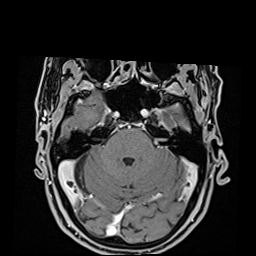
Axial 1.5 T MRI through the temporal bones and posterior fossa of a male patient; standard radiological display.
Post-gadolinium T1-weighted, slice 33 of 64 (counted upward, 0.8 mm apart).
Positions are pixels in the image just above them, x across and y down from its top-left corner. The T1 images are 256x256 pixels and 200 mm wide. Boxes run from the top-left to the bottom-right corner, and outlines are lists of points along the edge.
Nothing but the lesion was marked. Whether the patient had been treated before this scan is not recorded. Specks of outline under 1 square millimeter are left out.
Vestibular schwannoma on the left, box [154, 138, 167, 145]. It measures 11 x 5.8 mm on this slice (longest diameter and the width at right angles to it).
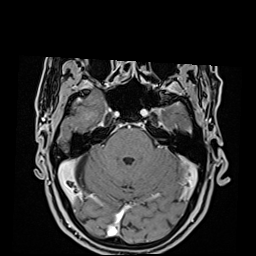
0.8 mm higher: slice 34/64.
Tumor: 2 parts, box [161, 139, 166, 141]; box [155, 140, 158, 145]. This is the highest slice with a tumor outline.
These levels pass through the upper part of a left vestibular schwannoma that spans 7.2 mm from bottom to top.